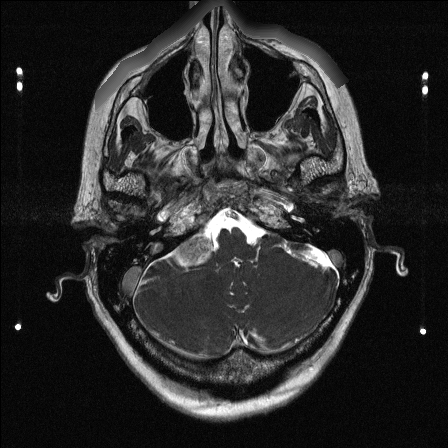
Stereotactic planning MRI (1.5 T), axial, 61-year-old female patient. Standard radiological display.
Thin-slice T2-weighted CISS, slice 23 of 80 (counted upward, 1.5 mm apart).
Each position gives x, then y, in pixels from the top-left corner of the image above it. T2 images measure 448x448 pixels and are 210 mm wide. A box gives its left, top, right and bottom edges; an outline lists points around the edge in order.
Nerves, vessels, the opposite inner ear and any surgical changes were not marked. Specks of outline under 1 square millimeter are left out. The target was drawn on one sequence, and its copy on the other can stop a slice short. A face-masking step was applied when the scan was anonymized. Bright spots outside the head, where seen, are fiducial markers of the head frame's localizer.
Right vestibular schwannoma: box [178, 236, 212, 265]. On this slice it is 17 mm along its longest axis and 13 mm across. Compared with the bright fluid it appears gray.
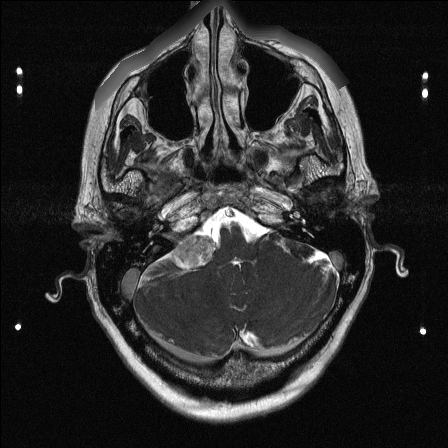
Next slice up, thin-slice T2-weighted CISS (24 of 80).
Schwannoma, box [176, 233, 214, 267]. On this slice it is 19 mm along its longest axis and 16 mm across.
The right cochlea: box [153, 224, 163, 230].
These levels pass through the lower part of a right vestibular schwannoma that spans 20 mm from bottom to top.
The shortest distance from the tumor to the cochlea, over all slices, is 2.2 mm.